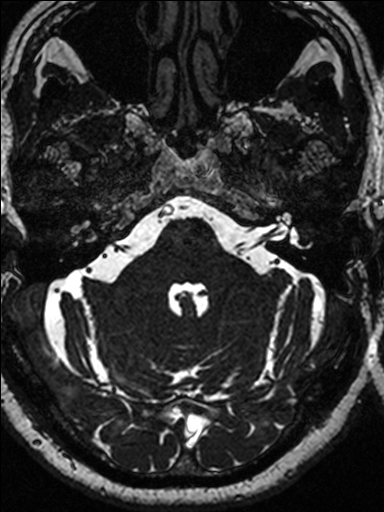
Routine MRI of the internal auditory meatuses and cerebellopontine angles, axial plane, 1.5 T, male patient. The patient's left is on the viewer's right.
Slice 48 of 64, heavily T2-weighted 3D CISS (0.7 mm spacing, numbered from below).
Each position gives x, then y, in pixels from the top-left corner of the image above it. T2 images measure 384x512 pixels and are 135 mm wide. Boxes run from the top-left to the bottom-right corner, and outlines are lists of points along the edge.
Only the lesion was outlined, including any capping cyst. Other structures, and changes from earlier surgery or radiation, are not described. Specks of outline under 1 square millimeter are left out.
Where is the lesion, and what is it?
On the patient's right side there is a vestibular schwannoma: box {"x1": 86, "y1": 232, "x2": 93, "y2": 239}. On this slice it is 3.2 mm along its longest axis and 3 mm across. This is the lowest slice with a tumor outline.
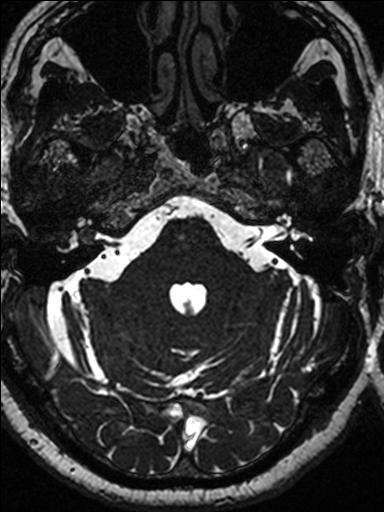
Slice 50 of 64.
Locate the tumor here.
The tumor on this image: box {"x1": 81, "y1": 229, "x2": 96, "y2": 242}. On this slice it is 5.4 mm along its longest axis and 5 mm across.
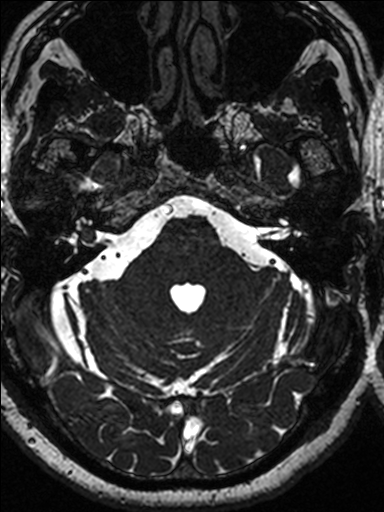
Slice 52 of 64.
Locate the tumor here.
The tumor on this image: box {"x1": 83, "y1": 225, "x2": 95, "y2": 242}. On this slice it is 7.3 mm along its longest axis and 5.2 mm across.
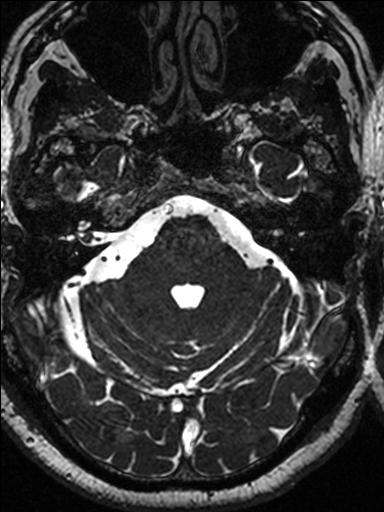
Slice 54 of 64.
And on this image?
The tumor on this image: box {"x1": 83, "y1": 232, "x2": 92, "y2": 242}. On this slice it is 4.4 mm along its longest axis and 2.7 mm across. This slice clips the upper edge of the tumor.
These levels pass through most of a right vestibular schwannoma that spans 4.9 mm from bottom to top.